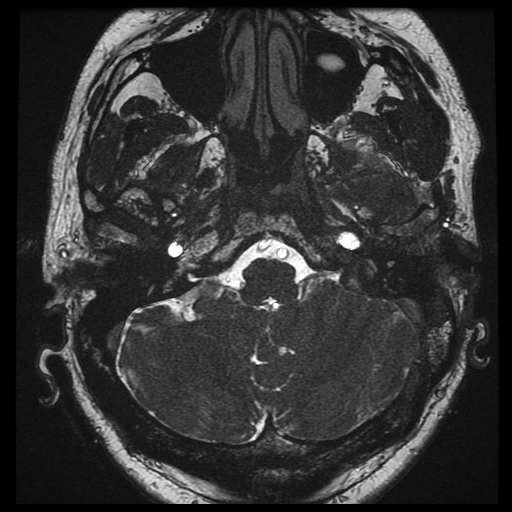
Axial MRI of the internal auditory canals at 1.5 T in a man, from routine clinical care. The patient's right is on the left of the image.
Heavily T2-weighted 3D FIESTA image, slice 17/64 from the bottom; slice spacing 0.5 mm.
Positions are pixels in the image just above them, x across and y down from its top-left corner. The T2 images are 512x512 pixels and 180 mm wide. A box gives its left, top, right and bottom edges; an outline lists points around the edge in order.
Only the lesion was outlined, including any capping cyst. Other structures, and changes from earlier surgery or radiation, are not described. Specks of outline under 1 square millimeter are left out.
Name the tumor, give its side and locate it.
There is a right-sided acoustic neuroma (vestibular schwannoma), box left=198, top=277, right=222, bottom=298. On this slice it is 9.7 mm along its longest axis and 8.4 mm across. Compared with the bright fluid it appears gray.
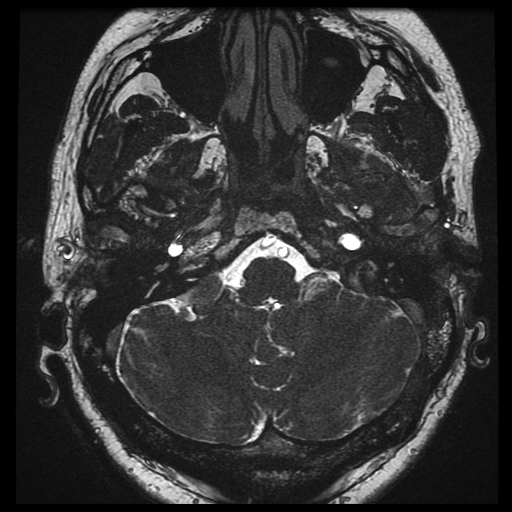
1 mm higher: slice 19/64.
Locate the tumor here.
Schwannoma, box left=191, top=276, right=222, bottom=305. On this slice it is 13 mm along its longest axis and 10 mm across.
These levels pass through the lower part of a right acoustic neuroma (vestibular schwannoma) that spans 20 mm from bottom to top.